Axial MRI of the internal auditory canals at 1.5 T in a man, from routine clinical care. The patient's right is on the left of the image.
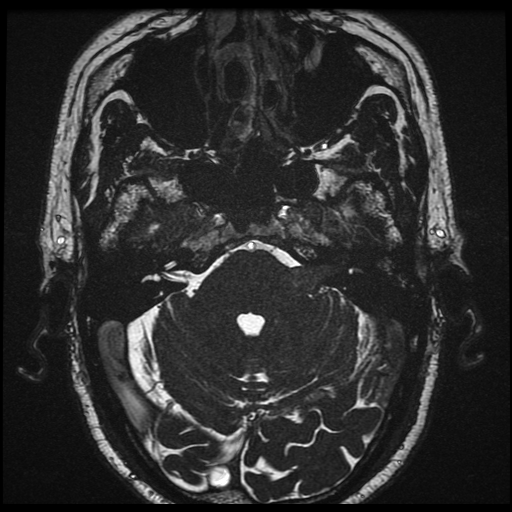
High-resolution T2-weighted (FIESTA), slice 39 of 64 (counted upward, 0.5 mm apart).
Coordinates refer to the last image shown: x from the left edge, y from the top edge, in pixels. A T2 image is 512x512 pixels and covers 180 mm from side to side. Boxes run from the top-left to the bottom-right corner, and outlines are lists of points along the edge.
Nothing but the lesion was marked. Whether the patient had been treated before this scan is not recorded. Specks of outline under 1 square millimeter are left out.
On the patient's left side there is an acoustic neuroma (vestibular schwannoma): outline [348, 268], [343, 268], [337, 265], [333, 267], [293, 266], [289, 270], [289, 280], [291, 285], [299, 292], [305, 294], [317, 293], [319, 286], [327, 278], [336, 276], [339, 273], [347, 273]. Longest in-plane diameter 21 mm, perpendicular width 11 mm. Its signal is lower than that of CSF on this sequence.
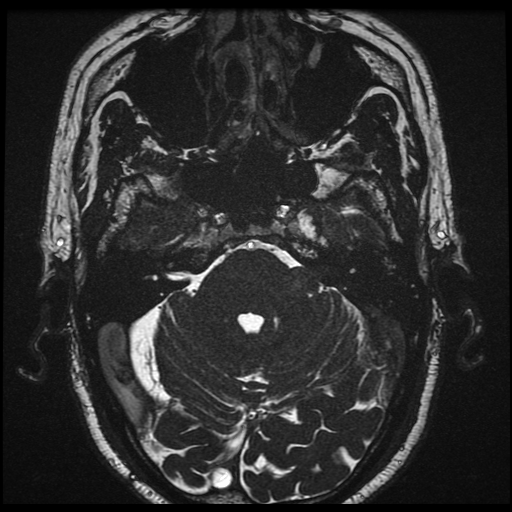
Slice 41 of 64.
The tumor on this image: outline [331, 265], [292, 267], [291, 282], [293, 287], [306, 293], [316, 292], [319, 287], [319, 283], [332, 274]. Longest in-plane diameter 15 mm, perpendicular width 12 mm. Its signal is lower than that of CSF on this sequence.
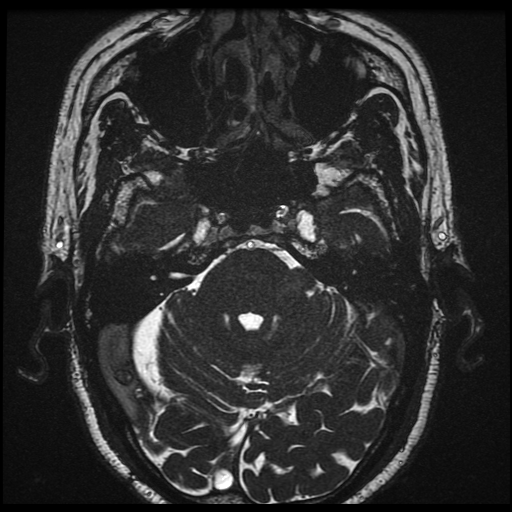
Slice 43 of 64.
The tumor on this image: outline [291, 270], [288, 276], [289, 280], [293, 284], [293, 286], [296, 287], [298, 290], [303, 292], [308, 292], [314, 287], [315, 278], [313, 274], [301, 268], [295, 268]. Longest in-plane diameter 10 mm, perpendicular width 7.5 mm.
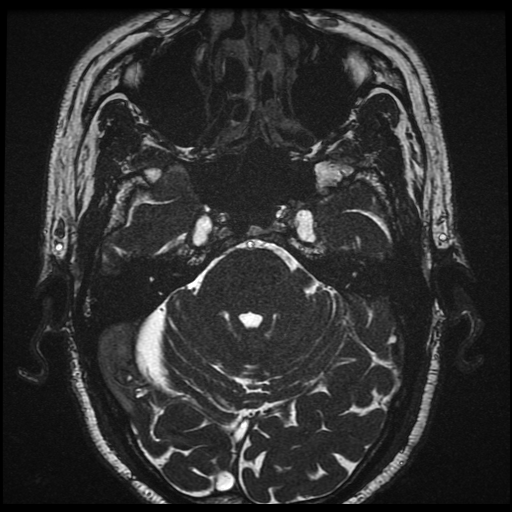
Slice 45 of 64.
The tumor on this image: outline [297, 268], [291, 274], [291, 278], [293, 280], [293, 283], [300, 289], [308, 289], [313, 283], [312, 277], [309, 275], [309, 273], [304, 272], [300, 268]. Longest in-plane diameter 8.3 mm, perpendicular width 6.8 mm. Its signal is lower than that of CSF on this sequence.
These levels pass through the upper part of the tumor, which is 10 mm tall in all.